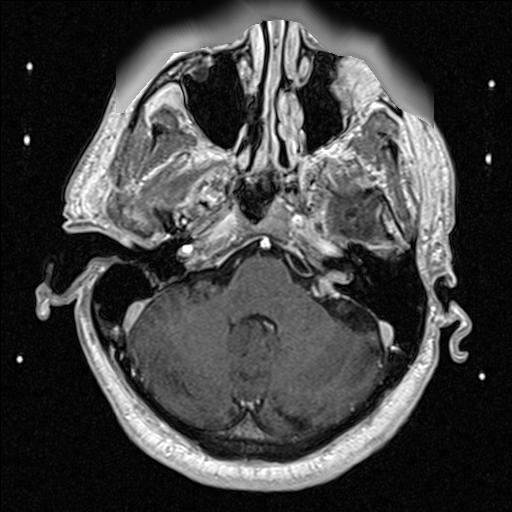
Axial MRI of the head at 1.5 T in a 54-year-old male patient, acquired for Gamma Knife radiosurgery planning. The patient's right is on the left of the image.
Post-gadolinium T1-weighted, slice 28 of 120 (counted upward, 1.5 mm apart).
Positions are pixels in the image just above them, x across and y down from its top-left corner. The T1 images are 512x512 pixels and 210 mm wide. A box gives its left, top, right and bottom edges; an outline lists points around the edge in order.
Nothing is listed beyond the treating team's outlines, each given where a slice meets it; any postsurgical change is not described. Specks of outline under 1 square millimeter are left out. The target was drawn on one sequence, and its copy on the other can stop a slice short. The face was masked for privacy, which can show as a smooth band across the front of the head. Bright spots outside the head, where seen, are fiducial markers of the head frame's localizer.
On the patient's left side there is a vestibular schwannoma (acoustic neuroma): outline (346, 273), (347, 277), (345, 280), (335, 282), (332, 284), (334, 290), (333, 293), (319, 297), (316, 297), (313, 294), (312, 288), (316, 283), (330, 273), (338, 272). It measures 16 x 7.5 mm on this slice (longest diameter and the width at right angles to it). It enhances and is brighter than brain.
Left cochlea: 2 parts, box [348, 263, 356, 273]; box [343, 264, 347, 270].
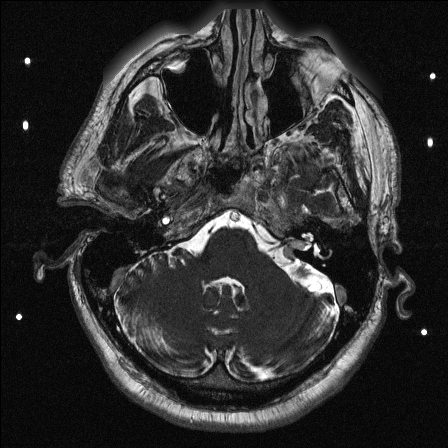
Thin-slice T2-weighted CISS image at about the same level (slice 24 of 80).
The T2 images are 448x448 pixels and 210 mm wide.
The tumor on this image: outline (305, 242), (305, 245), (304, 247), (297, 249), (294, 251), (294, 255), (293, 259), (287, 262), (280, 263), (277, 261), (276, 257), (275, 255), (279, 249), (292, 241), (298, 241). It measures 16 x 7.4 mm on this slice (longest diameter and the width at right angles to it).
Left cochlea: box [302, 233, 313, 242].
This level passes through the lower part of a left vestibular schwannoma (acoustic neuroma) that spans 16 mm from bottom to top.
The shortest distance from the tumor to the cochlea, over all slices, is 1.5 mm.